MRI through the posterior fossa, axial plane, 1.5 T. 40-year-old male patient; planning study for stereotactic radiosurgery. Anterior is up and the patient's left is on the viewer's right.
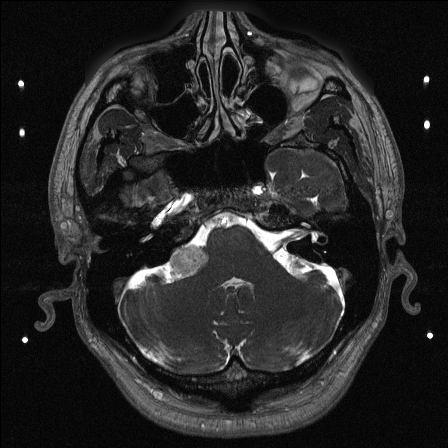
Heavily T2-weighted 3D CISS, slice 12 of 80 (counted upward, 1.5 mm apart).
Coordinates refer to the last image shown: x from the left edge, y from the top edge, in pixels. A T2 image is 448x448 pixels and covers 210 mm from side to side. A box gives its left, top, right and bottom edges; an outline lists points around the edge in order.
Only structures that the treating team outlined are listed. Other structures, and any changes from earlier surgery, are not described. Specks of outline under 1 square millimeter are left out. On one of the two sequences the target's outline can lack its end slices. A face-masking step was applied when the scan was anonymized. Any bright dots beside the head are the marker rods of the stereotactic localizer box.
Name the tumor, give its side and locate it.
There is a right-sided vestibular schwannoma, box {"left": 170, "top": 245, "right": 207, "bottom": 276}. It measures 18 x 14 mm on this slice (longest diameter and the width at right angles to it). It is darker than the cerebrospinal fluid.
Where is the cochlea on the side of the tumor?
The right cochlea: box {"left": 142, "top": 234, "right": 153, "bottom": 242}.
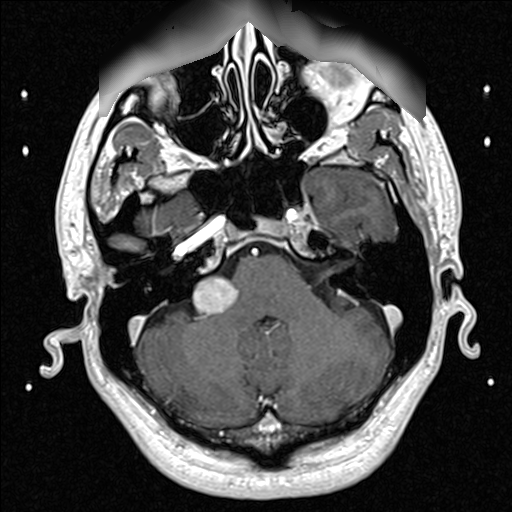
Nearly the same level, contrast-enhanced T1-weighted, slice 38/120.
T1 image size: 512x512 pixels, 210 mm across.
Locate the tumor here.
Tumor: box {"left": 193, "top": 277, "right": 238, "bottom": 314}. It measures 18 x 15 mm on this slice (longest diameter and the width at right angles to it). It enhances strongly and fairly evenly.
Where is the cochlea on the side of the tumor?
The right cochlea: box {"left": 163, "top": 265, "right": 175, "bottom": 275}.
This level passes through the lower part of a right vestibular schwannoma that spans 16 mm from bottom to top.
The shortest distance from the tumor to the cochlea, over all slices, is 4.1 mm.